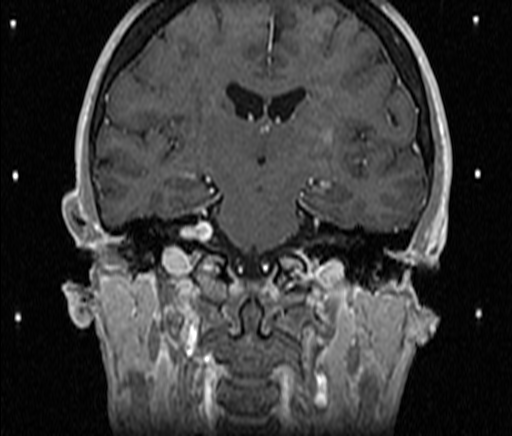
63-year-old female patient. Coronal views rebuilt from the axial 3D planning MRI (1.5 T), patient's right on the left.
Post-gadolinium T1-weighted, coronal plane.
FINDINGS:
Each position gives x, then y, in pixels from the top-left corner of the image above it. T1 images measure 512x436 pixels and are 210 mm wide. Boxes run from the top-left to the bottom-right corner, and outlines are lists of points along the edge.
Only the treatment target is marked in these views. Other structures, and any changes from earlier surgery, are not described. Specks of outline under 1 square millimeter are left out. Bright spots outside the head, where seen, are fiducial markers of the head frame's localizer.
On the patient's right side there is a vestibular schwannoma: box {"x1": 180, "y1": 222, "x2": 213, "y2": 241}. It measures 14 mm from side to side and 7.8 mm from top to bottom in this plane. The lesion enhances.
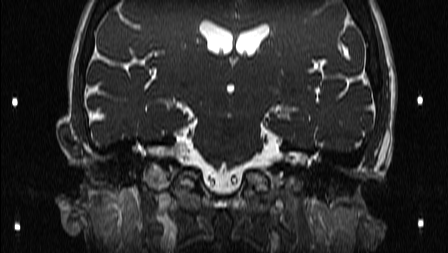
The same plane, CISS.
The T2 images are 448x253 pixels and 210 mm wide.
The tumor on this image: box {"x1": 159, "y1": 142, "x2": 188, "y2": 159}. It measures 14 mm from side to side and 8 mm from top to bottom in this plane.
Impression:
From the outlines on all axial T1 slices, the tumor spans 15 mm from side to side, 12 mm from front to back and 9 mm from bottom to top; its volume is 0.69 cm³.